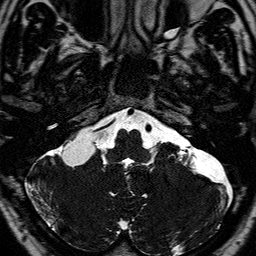
Routine MRI of the internal auditory meatuses and cerebellopontine angles, axial plane, 1.5 T, male patient. The patient's left is on the viewer's right.
Heavily T2-weighted image, slice 11/40 from the bottom; slice spacing 0.7 mm.
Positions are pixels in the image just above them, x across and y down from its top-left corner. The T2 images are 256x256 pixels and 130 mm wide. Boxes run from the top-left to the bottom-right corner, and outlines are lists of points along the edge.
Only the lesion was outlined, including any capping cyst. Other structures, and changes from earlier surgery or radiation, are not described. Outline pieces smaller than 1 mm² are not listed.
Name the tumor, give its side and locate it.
There is a right-sided vestibular schwannoma (acoustic neuroma), outline (92,128), (85,127), (80,129), (75,135), (72,136), (72,138), (65,142), (62,149), (62,159), (64,163), (69,167), (81,167), (94,158), (96,154), (95,144), (97,142), (97,133), (95,133). On this slice it is 23 mm along its longest axis and 17 mm across.
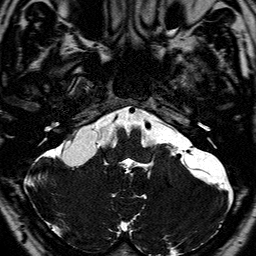
Slice 13 of 40, 1.4 mm higher.
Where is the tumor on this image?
Tumor: outline (92,127), (80,127), (78,130), (74,131), (74,133), (71,134), (64,142), (61,149), (62,163), (70,167), (79,167), (80,165), (87,163), (96,155), (98,146), (98,132), (92,129). On this slice it is 24 mm along its longest axis and 17 mm across.
These levels pass through the lower part of the tumor, which is 24 mm tall in all.